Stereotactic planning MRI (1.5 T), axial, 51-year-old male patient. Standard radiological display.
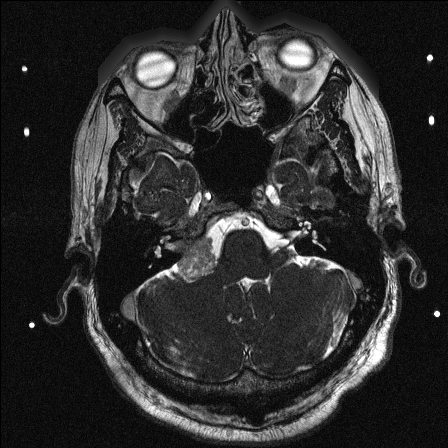
Slice 28 of 80, heavily T2-weighted 3D CISS (1.5 mm spacing, numbered from below).
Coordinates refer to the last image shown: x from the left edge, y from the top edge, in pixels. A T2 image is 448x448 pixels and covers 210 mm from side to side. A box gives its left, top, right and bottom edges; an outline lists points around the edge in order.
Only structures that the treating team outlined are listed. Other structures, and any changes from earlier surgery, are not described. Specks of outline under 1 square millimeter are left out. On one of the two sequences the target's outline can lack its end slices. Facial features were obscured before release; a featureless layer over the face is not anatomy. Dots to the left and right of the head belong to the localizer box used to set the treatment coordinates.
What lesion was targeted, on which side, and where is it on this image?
There is a right-sided vestibular schwannoma, box {"x1": 173, "y1": 238, "x2": 214, "y2": 280}. Longest in-plane diameter 23 mm, perpendicular width 22 mm. Its signal is lower than that of CSF on this sequence.
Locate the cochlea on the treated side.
Cochlea on the right, box {"x1": 160, "y1": 235, "x2": 171, "y2": 244}.
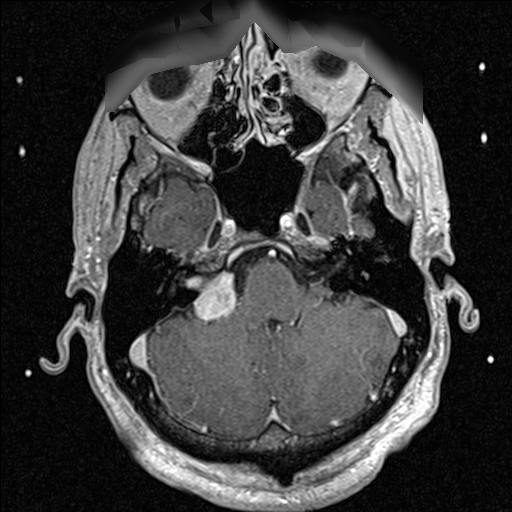
The matching T1-weighted with contrast slice (41 of 120).
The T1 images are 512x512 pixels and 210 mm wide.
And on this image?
The tumor on this image: box {"x1": 189, "y1": 273, "x2": 236, "y2": 321}. Longest in-plane diameter 23 mm, perpendicular width 21 mm. It is bright after contrast.
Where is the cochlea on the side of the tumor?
Cochlea on the right, box {"x1": 174, "y1": 270, "x2": 187, "y2": 280}.
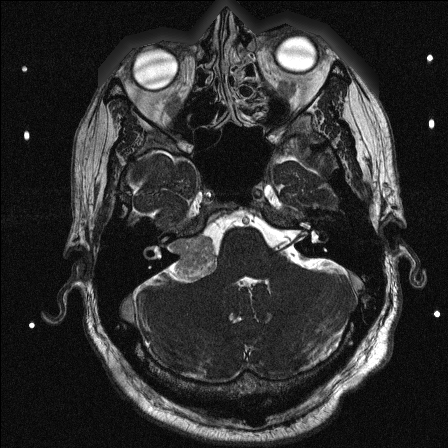
Next slice up, heavily T2-weighted 3D CISS (29 of 80).
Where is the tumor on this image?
The tumor on this image: box {"x1": 170, "y1": 237, "x2": 215, "y2": 282}. Longest in-plane diameter 23 mm, perpendicular width 23 mm. It is darker than the cerebrospinal fluid.
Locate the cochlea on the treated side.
Cochlea on the right, box {"x1": 162, "y1": 237, "x2": 168, "y2": 242}.
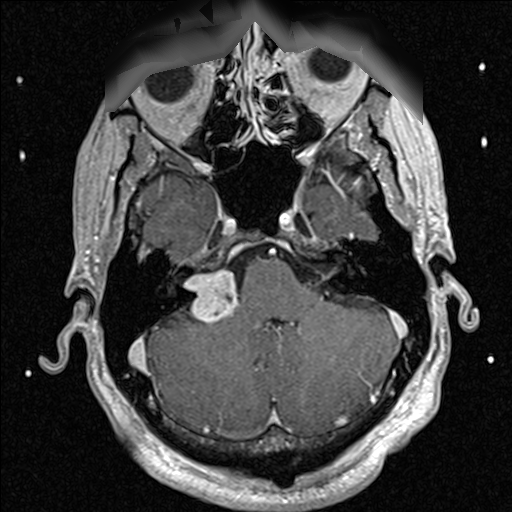
The matching T1-weighted with contrast slice (42 of 120).
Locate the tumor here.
The tumor on this image: box {"x1": 186, "y1": 271, "x2": 237, "y2": 324}. Longest in-plane diameter 24 mm, perpendicular width 22 mm.
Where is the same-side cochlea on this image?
Cochlea on the right, box {"x1": 176, "y1": 272, "x2": 184, "y2": 278}.
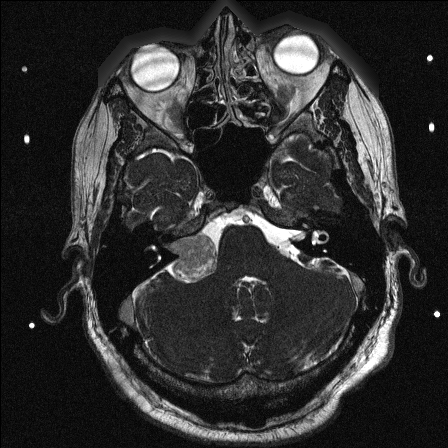
Next slice up, heavily T2-weighted 3D CISS (30 of 80).
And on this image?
The tumor on this image: box {"x1": 169, "y1": 234, "x2": 216, "y2": 282}. Longest in-plane diameter 24 mm, perpendicular width 24 mm.
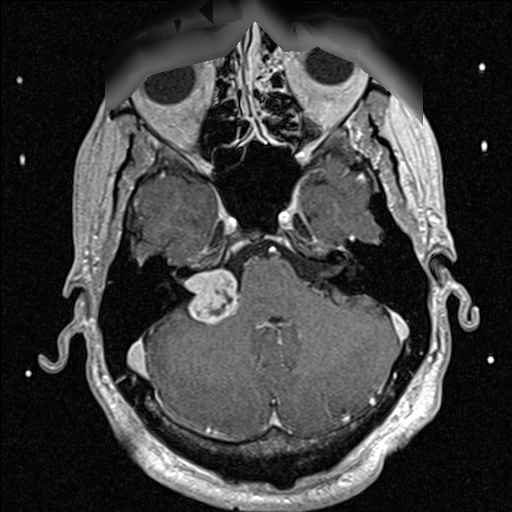
The matching T1-weighted with contrast slice (43 of 120).
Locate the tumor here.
The tumor on this image: box {"x1": 185, "y1": 269, "x2": 239, "y2": 324}. Longest in-plane diameter 25 mm, perpendicular width 24 mm.
The tumor is at its widest on T1 slice 43: 25 x 24 mm. Over all slices it is 18 mm tall, with a volume of 4.0 cm³.
The shortest distance from the tumor to the cochlea, over all slices, is 2.6 mm.